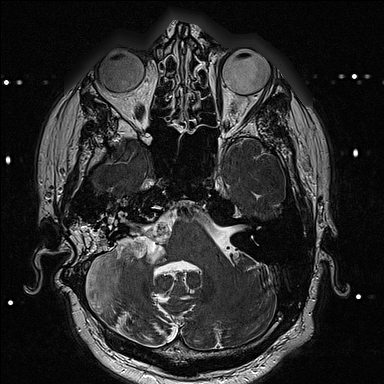
Stereotactic planning MRI (1.5 T), axial, 43-year-old male patient. Standard radiological display.
Thin-slice T2-weighted TSE image, slice 20/40 from the bottom; slice spacing 1.5 mm.
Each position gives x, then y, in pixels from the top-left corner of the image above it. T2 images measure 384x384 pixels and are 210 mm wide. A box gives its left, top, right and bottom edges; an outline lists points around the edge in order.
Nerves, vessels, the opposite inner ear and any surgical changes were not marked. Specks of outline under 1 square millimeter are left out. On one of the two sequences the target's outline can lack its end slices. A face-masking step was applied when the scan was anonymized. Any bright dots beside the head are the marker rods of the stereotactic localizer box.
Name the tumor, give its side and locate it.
There is a right-sided vestibular schwannoma (acoustic neuroma), box {"left": 141, "top": 221, "right": 172, "bottom": 243}. On this slice it is 17 mm along its longest axis and 12 mm across.
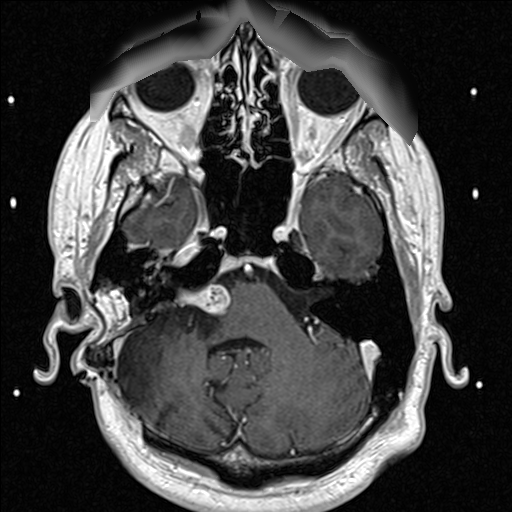
Contrast-enhanced T1-weighted image at about the same level (slice 56 of 120).
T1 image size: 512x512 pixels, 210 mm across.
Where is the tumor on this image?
The tumor on this image: box {"left": 190, "top": 285, "right": 231, "bottom": 314}. On this slice it is 17 mm along its longest axis and 12 mm across. The lesion enhances.
This level passes through the lower part of a right vestibular schwannoma (acoustic neuroma) that spans 24 mm from bottom to top.